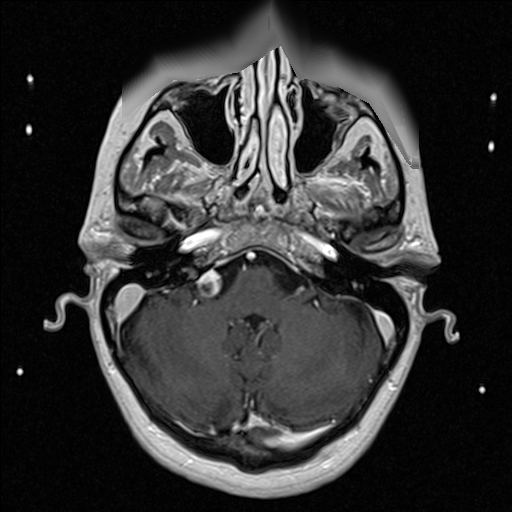
Stereotactic planning MRI (1.5 T), axial, 54-year-old woman. Standard radiological display.
Slice 46 of 120, contrast-enhanced T1-weighted (1.5 mm spacing, numbered from below).
FINDINGS:
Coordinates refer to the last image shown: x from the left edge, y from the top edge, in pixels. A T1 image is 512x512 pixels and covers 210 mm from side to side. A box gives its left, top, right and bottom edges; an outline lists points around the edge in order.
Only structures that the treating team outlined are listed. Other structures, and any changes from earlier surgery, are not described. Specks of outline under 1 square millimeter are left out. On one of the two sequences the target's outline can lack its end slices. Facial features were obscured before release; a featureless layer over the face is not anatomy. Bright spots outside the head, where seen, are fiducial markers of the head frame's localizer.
Vestibular schwannoma (acoustic neuroma) on the right, 2 parts, box x1=196, y1=271, x2=221, y2=296; box x1=189, y1=270, x2=198, y2=279. Much of its interior does not enhance and looks cystic.
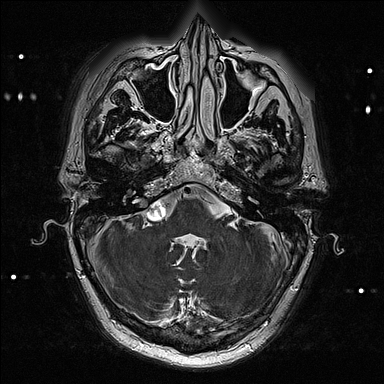
Nearly the same level, thin-slice T2-weighted TSE, slice 7/40.
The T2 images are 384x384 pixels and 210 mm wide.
Schwannoma, box x1=142, y1=198, x2=166, y2=221. It measures 14 x 11 mm on this slice (longest diameter and the width at right angles to it).
Impression:
This level passes through the lower part of a right vestibular schwannoma (acoustic neuroma) that spans 16 mm from bottom to top.